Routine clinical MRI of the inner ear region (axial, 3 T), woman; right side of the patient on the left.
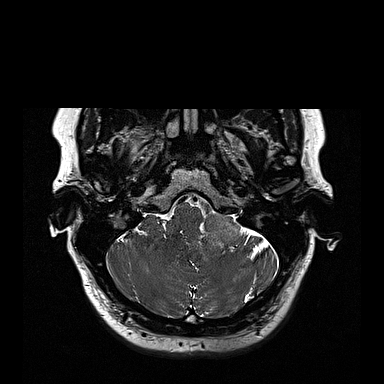
T2-weighted 3D SPACE, slice 17 of 80 (counted upward, 0.5 mm apart).
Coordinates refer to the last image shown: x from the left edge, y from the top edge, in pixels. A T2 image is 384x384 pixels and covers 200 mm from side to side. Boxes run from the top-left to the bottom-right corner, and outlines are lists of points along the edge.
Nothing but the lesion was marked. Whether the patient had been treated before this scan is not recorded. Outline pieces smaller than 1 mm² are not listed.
On the patient's left side there is a vestibular schwannoma (acoustic neuroma): outline (210,213), (205,219), (204,235), (202,237), (201,244), (203,244), (208,253), (216,255), (218,253), (222,253), (227,248), (232,247), (239,241), (241,228), (234,222), (232,217), (217,213). On this slice it is 22 mm along its longest axis and 21 mm across. It is darker than the cerebrospinal fluid.
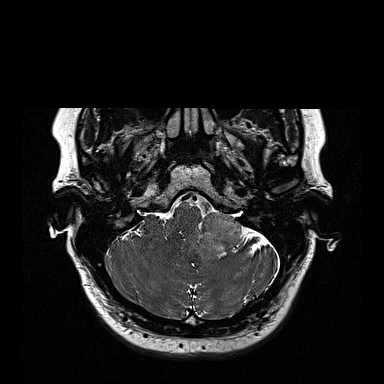
Slice 19 of 80, 1 mm higher.
Tumor: outline (218,212), (212,216), (208,216), (201,223), (203,226), (203,238), (200,245), (204,247), (208,256), (215,258), (220,257), (221,253), (234,247), (238,243), (240,235), (242,234), (240,222). On this slice it is 24 mm along its longest axis and 21 mm across.
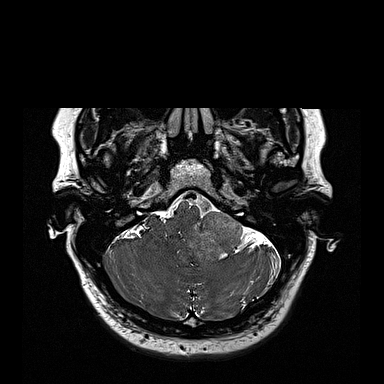
Slice 21 of 80, 1 mm higher.
Tumor: outline (209,211), (203,217), (196,236), (200,253), (203,256), (208,256), (208,259), (218,259), (221,255), (232,252), (239,245), (239,240), (243,236), (243,226), (223,212). On this slice it is 26 mm along its longest axis and 24 mm across. Its signal is lower than that of CSF on this sequence.
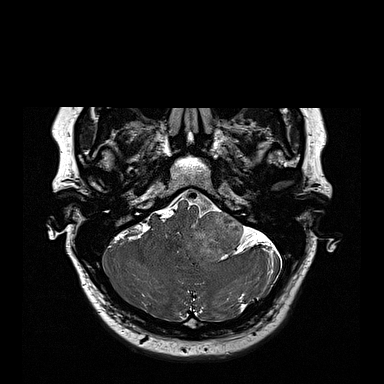
Slice 23 of 80, 1 mm higher.
Tumor: outline (221,211), (209,211), (198,219), (193,230), (192,241), (197,252), (209,260), (217,259), (230,253), (237,247), (240,238), (244,234), (244,224), (239,223), (227,213). On this slice it is 29 mm along its longest axis and 25 mm across. Its signal is lower than that of CSF on this sequence.
These levels pass through the lower part of the tumor, which is 35 mm tall in all.